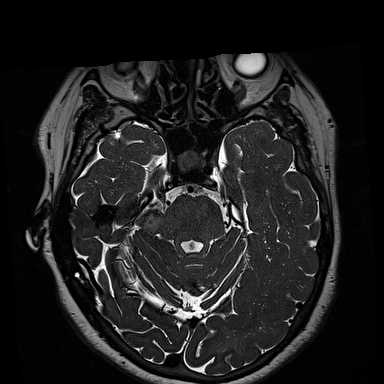
Routine MRI of the internal auditory meatuses and cerebellopontine angles, axial plane, 3 T, woman. The patient's left is on the viewer's right.
High-resolution T2-weighted (SPACE) image, slice 50/60 from the bottom; slice spacing 0.5 mm.
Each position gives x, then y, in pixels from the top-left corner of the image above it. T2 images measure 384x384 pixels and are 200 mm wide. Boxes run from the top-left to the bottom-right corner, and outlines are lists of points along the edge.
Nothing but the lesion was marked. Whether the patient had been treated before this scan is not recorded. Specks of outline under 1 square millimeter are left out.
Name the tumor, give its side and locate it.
There is a right-sided vestibular schwannoma, outline (142, 214), (137, 222), (137, 225), (141, 228), (141, 230), (148, 234), (159, 234), (164, 226), (164, 219), (165, 219), (164, 214), (161, 213), (161, 211), (159, 210), (151, 210). On this slice it is 15 mm along its longest axis and 13 mm across. It is darker than the cerebrospinal fluid.
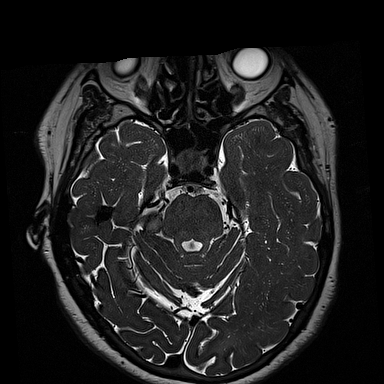
Slice 52 of 60, 1 mm higher.
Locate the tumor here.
Schwannoma, outline (143, 216), (142, 224), (144, 227), (145, 234), (155, 234), (155, 233), (161, 232), (161, 226), (163, 224), (163, 215), (162, 215), (162, 213), (150, 213), (150, 214), (148, 214), (148, 216). On this slice it is 14 mm along its longest axis and 12 mm across.
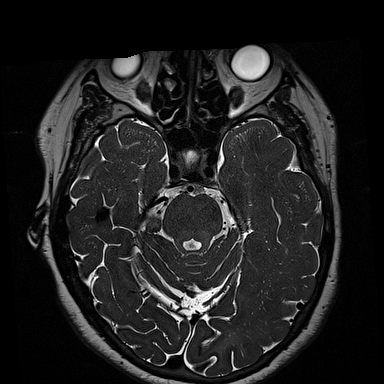
Slice 54 of 60, 1 mm higher.
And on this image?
Schwannoma, outline (149, 217), (148, 222), (147, 222), (148, 231), (149, 232), (159, 232), (159, 231), (161, 231), (161, 221), (159, 221), (159, 218). On this slice it is 9.5 mm along its longest axis and 8.7 mm across. It is darker than the cerebrospinal fluid.
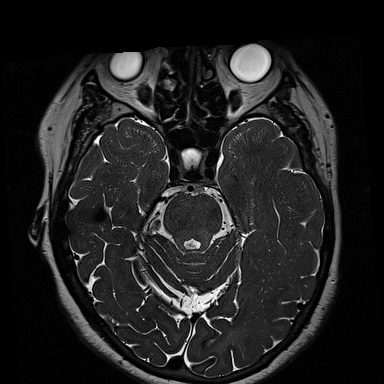
Slice 56 of 60, 1 mm higher.
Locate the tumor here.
Schwannoma, box [152, 221, 161, 229]. On this slice it is 6.2 mm along its longest axis and 4.1 mm across. The tumor's outline ends on this slice.
These levels pass through the upper part of a right vestibular schwannoma that spans 18 mm from bottom to top.